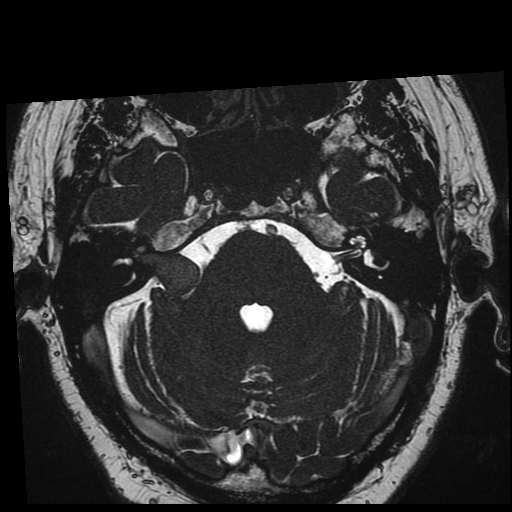
Axial MRI of the internal auditory canals at 1.5 T in a man, from routine clinical care. The patient's right is on the left of the image.
Slice 31 of 64, heavily T2-weighted 3D FIESTA (0.5 mm spacing, numbered from below).
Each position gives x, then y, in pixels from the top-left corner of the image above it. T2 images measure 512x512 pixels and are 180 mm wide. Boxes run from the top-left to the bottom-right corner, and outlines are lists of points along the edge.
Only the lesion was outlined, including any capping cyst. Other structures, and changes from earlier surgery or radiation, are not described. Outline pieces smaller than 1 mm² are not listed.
Vestibular schwannoma on the right, box {"left": 139, "top": 254, "right": 200, "bottom": 294}. Longest in-plane diameter 22 mm, perpendicular width 14 mm. Compared with the bright fluid it appears gray.
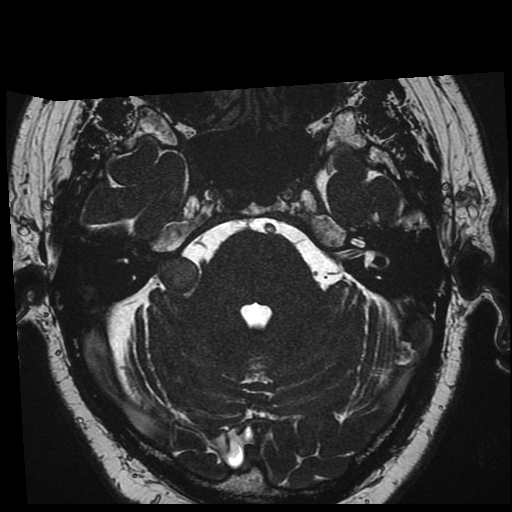
1 mm higher: slice 33/64.
Schwannoma, box {"left": 158, "top": 258, "right": 198, "bottom": 292}. Longest in-plane diameter 16 mm, perpendicular width 12 mm.
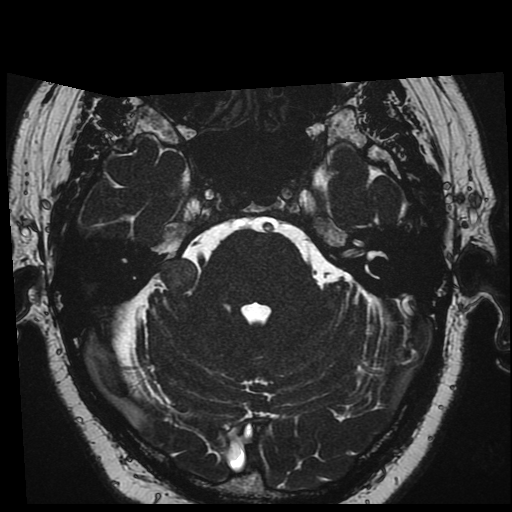
1 mm higher: slice 35/64.
Schwannoma, box {"left": 160, "top": 259, "right": 196, "bottom": 292}. Longest in-plane diameter 14 mm, perpendicular width 12 mm.
These levels pass through the middle part of a right vestibular schwannoma that spans 16 mm from bottom to top.